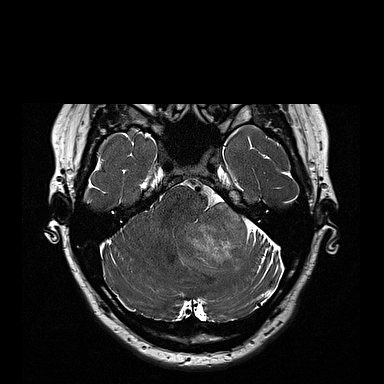
Routine clinical MRI of the inner ear region (axial, 3 T), female patient; right side of the patient on the left.
Heavily T2-weighted image, slice 46/80 from the bottom; slice spacing 0.5 mm.
FINDINGS:
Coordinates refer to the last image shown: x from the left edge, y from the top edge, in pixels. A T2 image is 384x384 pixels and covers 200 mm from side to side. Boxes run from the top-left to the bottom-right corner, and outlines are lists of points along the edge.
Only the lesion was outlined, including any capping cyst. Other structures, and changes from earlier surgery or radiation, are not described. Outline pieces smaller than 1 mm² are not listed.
Left vestibular schwannoma: outline [217, 202], [203, 211], [198, 221], [189, 223], [186, 236], [193, 252], [206, 263], [215, 267], [230, 268], [244, 258], [247, 231], [236, 212], [226, 203]. Longest in-plane diameter 35 mm, perpendicular width 32 mm. Its signal is lower than that of CSF on this sequence.
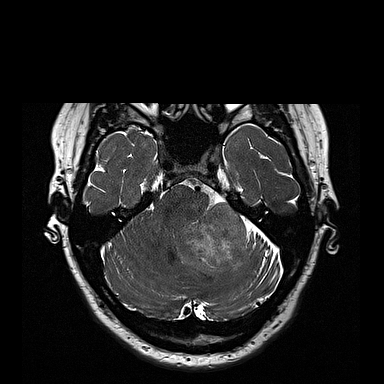
Slice 48 of 80, 1 mm higher.
The tumor on this image: outline [218, 202], [208, 208], [199, 220], [187, 225], [183, 232], [184, 238], [193, 252], [211, 266], [236, 265], [248, 249], [246, 228], [239, 214], [228, 203]. Longest in-plane diameter 35 mm, perpendicular width 34 mm. It is darker than the cerebrospinal fluid.
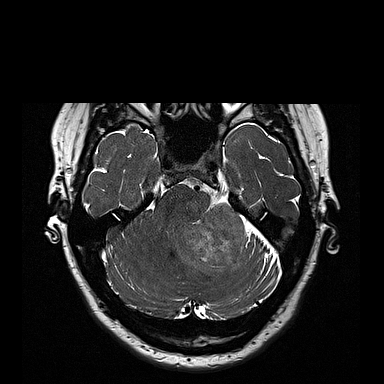
Slice 50 of 80, 1 mm higher.
The tumor on this image: outline [221, 202], [209, 208], [199, 223], [192, 223], [183, 228], [182, 245], [188, 254], [204, 257], [214, 266], [230, 266], [237, 264], [241, 258], [245, 245], [246, 227], [241, 217], [226, 203]. Longest in-plane diameter 34 mm, perpendicular width 33 mm.
Impression:
These levels pass through the middle part of the tumor, which is 35 mm tall in all.